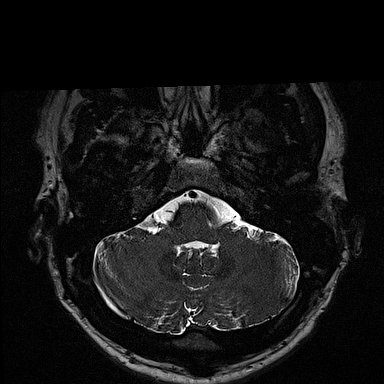
Axial MRI of the internal auditory canals at 3 T in a male patient, from routine clinical care. The patient's right is on the left of the image.
Heavily T2-weighted, slice 22 of 72 (counted upward, 0.5 mm apart).
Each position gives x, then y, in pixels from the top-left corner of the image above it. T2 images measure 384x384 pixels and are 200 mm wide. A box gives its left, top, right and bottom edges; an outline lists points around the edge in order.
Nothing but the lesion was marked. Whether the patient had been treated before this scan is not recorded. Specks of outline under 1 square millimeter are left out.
There is a right-sided vestibular schwannoma, box left=142, top=218, right=154, bottom=227. It measures 6.7 x 4.5 mm on this slice (longest diameter and the width at right angles to it). The tumor's outline begins on this slice and continues upward.
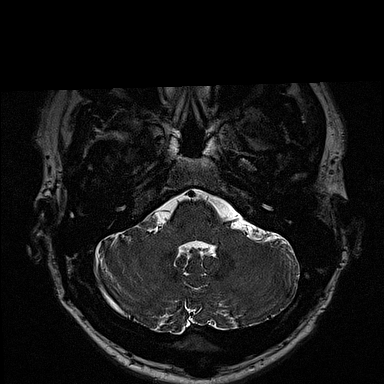
1 mm higher: slice 24/72.
Schwannoma, outline [157, 216], [153, 216], [149, 220], [147, 220], [146, 222], [141, 223], [141, 227], [156, 227]. It measures 10 x 6 mm on this slice (longest diameter and the width at right angles to it). It is darker than the cerebrospinal fluid.
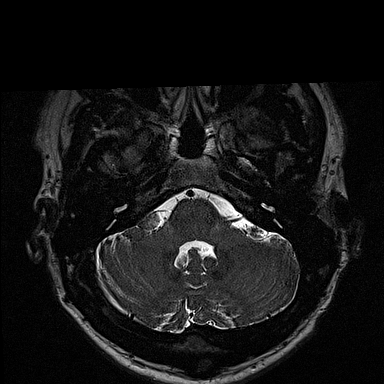
1 mm higher: slice 26/72.
Schwannoma, outline [159, 214], [157, 214], [156, 212], [151, 212], [151, 214], [147, 215], [147, 217], [145, 217], [143, 220], [141, 220], [140, 228], [142, 230], [151, 230], [151, 229], [156, 228], [157, 225], [159, 224]. It measures 12 x 8.2 mm on this slice (longest diameter and the width at right angles to it). Its signal is lower than that of CSF on this sequence.
These levels pass through the lower part of the tumor, which is 12 mm tall in all.